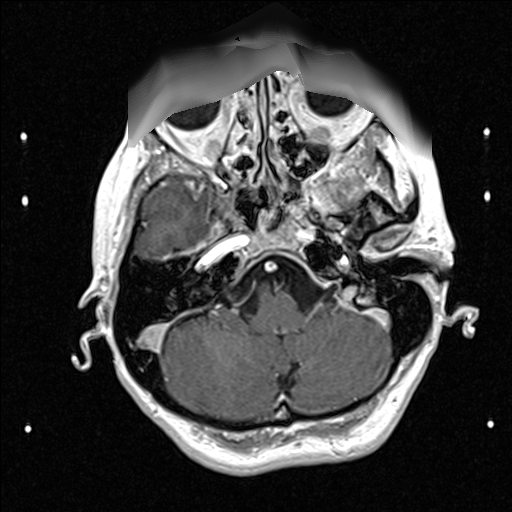
Stereotactic planning MRI (1.5 T), axial, 63-year-old woman. Standard radiological display.
T1-weighted with contrast, slice 35 of 120 (counted upward, 1.5 mm apart).
FINDINGS:
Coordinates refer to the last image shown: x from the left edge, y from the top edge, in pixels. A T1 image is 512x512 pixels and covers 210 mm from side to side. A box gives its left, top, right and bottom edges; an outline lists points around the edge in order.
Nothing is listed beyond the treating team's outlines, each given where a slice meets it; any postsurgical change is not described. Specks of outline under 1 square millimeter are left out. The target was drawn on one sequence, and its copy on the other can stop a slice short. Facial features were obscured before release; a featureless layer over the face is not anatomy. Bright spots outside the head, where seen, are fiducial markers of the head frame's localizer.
Right acoustic neuroma (vestibular schwannoma): box x1=227, y1=295, x2=230, y2=298. Longest in-plane diameter 1.5 mm, perpendicular width 1.1 mm. The tumor's outline begins on this slice and continues upward.
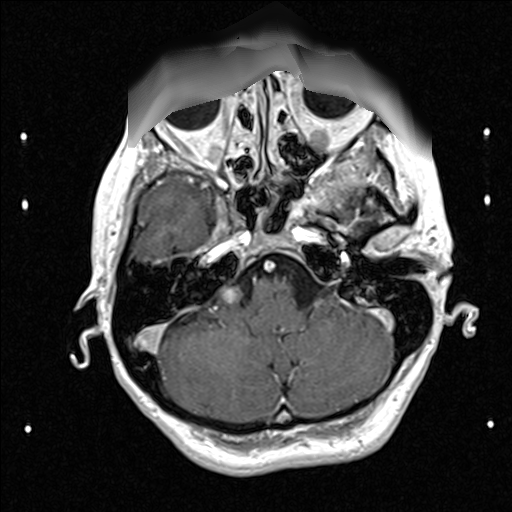
T1-weighted with contrast, one slice higher (36/120).
Schwannoma, outline (x=235, y=289), (x=237, y=295), (x=236, y=299), (x=231, y=304), (x=228, y=303), (x=224, y=300), (x=222, y=296), (x=224, y=289). Longest in-plane diameter 6.8 mm, perpendicular width 6 mm. The lesion enhances fairly homogeneously.
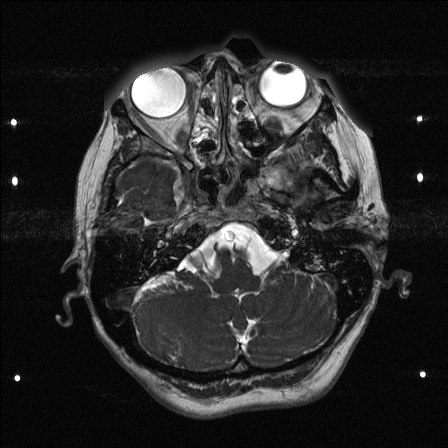
Nearly the same level, high-resolution T2-weighted (CISS), slice 18/80.
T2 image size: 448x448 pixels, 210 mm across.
Schwannoma, box x1=189, y1=257, x2=199, y2=267. Longest in-plane diameter 4.9 mm, perpendicular width 4.4 mm.
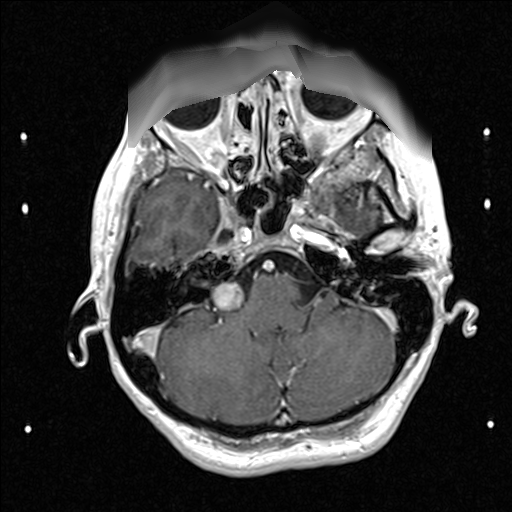
T1-weighted with contrast, one slice higher (37/120).
Schwannoma, 2 parts, outline (x=213, y=297), (x=216, y=288), (x=223, y=283), (x=234, y=283), (x=238, y=284), (x=242, y=291), (x=243, y=296), (x=240, y=307), (x=230, y=310), (x=221, y=309), (x=218, y=308); box x1=202, y1=282, x2=207, y2=287.
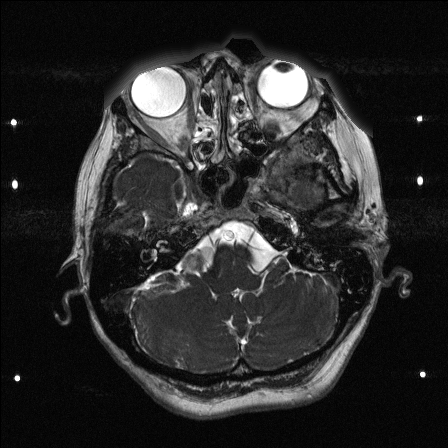
Nearly the same level, high-resolution T2-weighted (CISS), slice 19/80.
Schwannoma, outline (x=204, y=262), (x=201, y=271), (x=194, y=272), (x=186, y=270), (x=182, y=263), (x=184, y=255), (x=189, y=252), (x=196, y=252), (x=201, y=253). Longest in-plane diameter 10 mm, perpendicular width 10 mm. Its signal is lower than that of CSF on this sequence.
Impression:
These levels pass through the lower part of a right acoustic neuroma (vestibular schwannoma) that spans 18 mm from bottom to top.